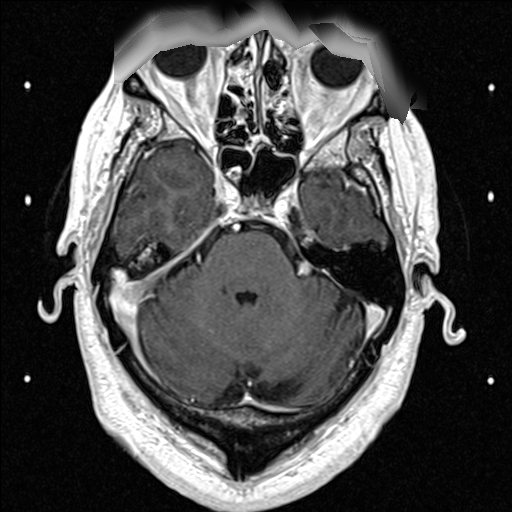
69-year-old male patient. Axial 1.5 T MRI through the skull base and posterior fossa, done to plan Gamma Knife treatment; right side of the patient on the left.
Contrast-enhanced T1-weighted image, slice 40/120 from the bottom; slice spacing 1.5 mm.
Findings:
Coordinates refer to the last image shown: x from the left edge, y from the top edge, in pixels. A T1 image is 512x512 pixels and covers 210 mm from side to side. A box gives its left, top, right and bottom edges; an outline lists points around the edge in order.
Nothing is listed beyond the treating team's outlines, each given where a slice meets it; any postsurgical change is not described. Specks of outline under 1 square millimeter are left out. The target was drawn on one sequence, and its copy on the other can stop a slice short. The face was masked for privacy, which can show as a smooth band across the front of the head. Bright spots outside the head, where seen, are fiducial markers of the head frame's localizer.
Acoustic neuroma (vestibular schwannoma) on the left, box x1=299, y1=261, x2=311, y2=275. On this slice it is 5.8 mm along its longest axis and 5.3 mm across. It is bright after contrast.
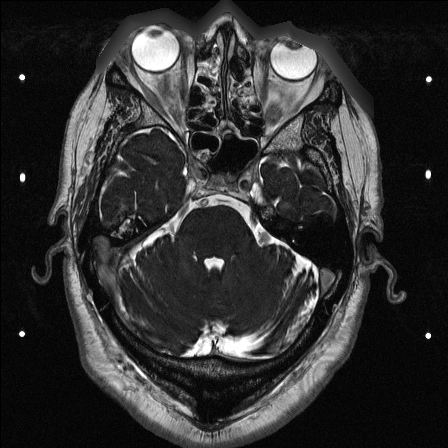
Nearly the same level, CISS, slice 38/80.
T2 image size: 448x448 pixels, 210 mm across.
Tumor: box x1=259, y1=231, x2=271, y2=244. On this slice it is 6.2 mm along its longest axis and 5.4 mm across.
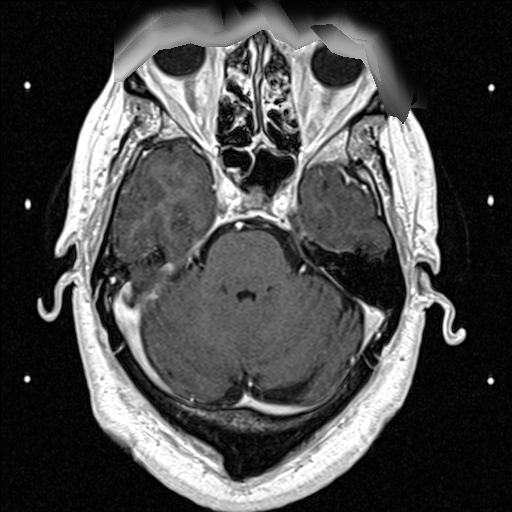
Next slice up, contrast-enhanced T1-weighted (41 of 120).
Tumor: box x1=303, y1=266, x2=306, y2=270. On this slice it is 1.7 mm along its longest axis and 1.3 mm across. The tumor's outline ends on this slice.
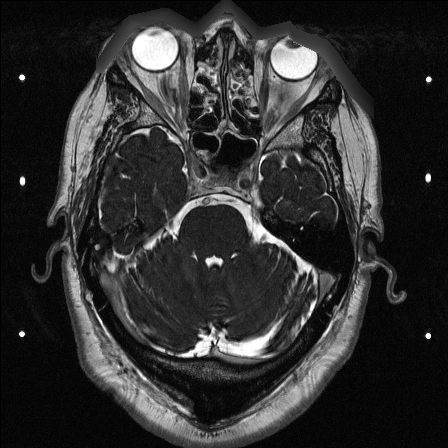
Nearly the same level, CISS, slice 39/80.
Tumor: box x1=263, y1=235, x2=266, y2=239. On this slice it is 2 mm along its longest axis and 1.6 mm across.
Summary:
These levels pass through the upper part of the tumor, which is 10 mm tall in all.